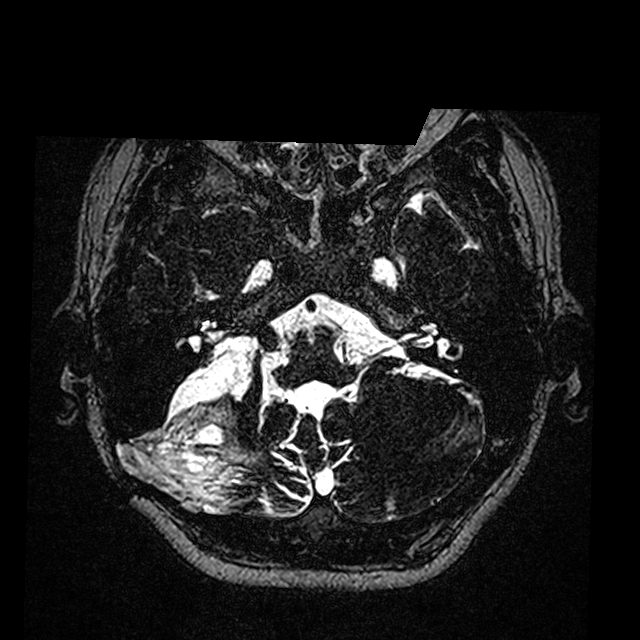
Axial 1.5 T MRI through the temporal bones and posterior fossa of a male patient; standard radiological display.
T2-weighted 3D SPACE image, slice 31/72 from the bottom; slice spacing 0.6 mm.
FINDINGS:
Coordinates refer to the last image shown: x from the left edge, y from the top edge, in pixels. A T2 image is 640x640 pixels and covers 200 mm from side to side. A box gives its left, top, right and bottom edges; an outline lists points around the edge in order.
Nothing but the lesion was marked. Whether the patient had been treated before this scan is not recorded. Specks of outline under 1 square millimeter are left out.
On the patient's right side there is a vestibular schwannoma: box [256, 327, 277, 352]. On this slice it is 9 mm along its longest axis and 6.3 mm across. Its signal is lower than that of CSF on this sequence.
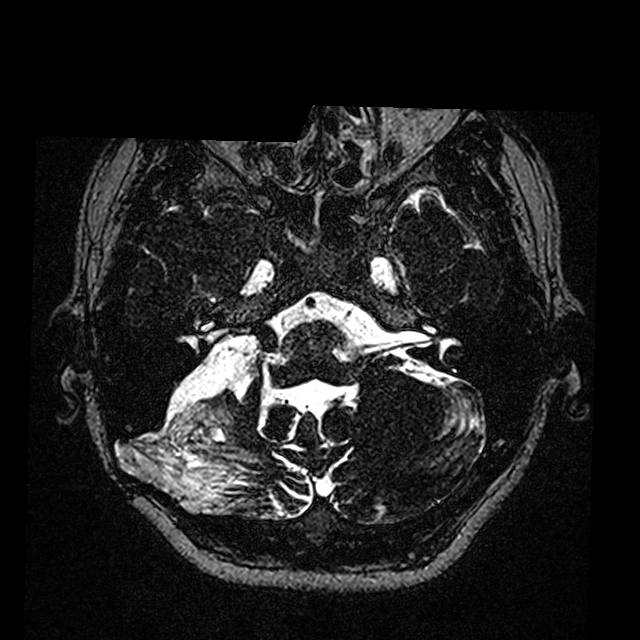
Slice 33 of 72.
The tumor on this image: box [252, 325, 278, 353]. On this slice it is 10 mm along its longest axis and 6.7 mm across. Compared with the bright fluid it appears gray.
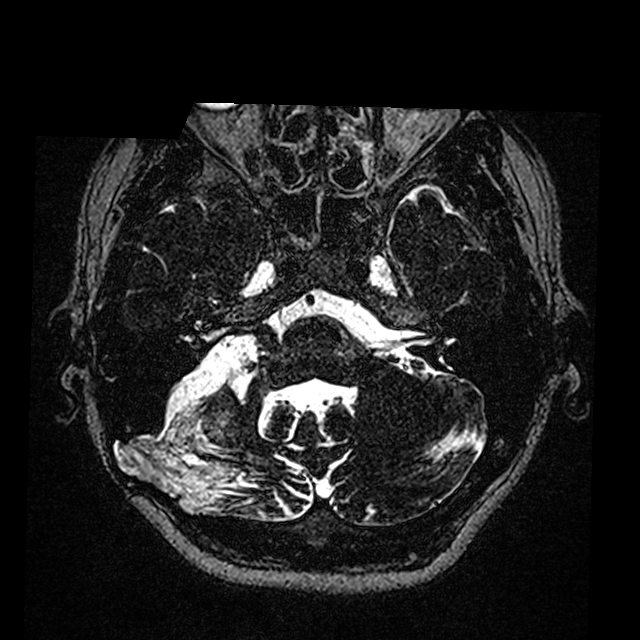
Slice 35 of 72.
The tumor on this image: outline (232, 328), (232, 332), (234, 334), (256, 335), (263, 348), (270, 348), (278, 341), (278, 335), (272, 329), (272, 327), (264, 324), (261, 321), (256, 321), (252, 324), (236, 324). On this slice it is 15 mm along its longest axis and 7.9 mm across.
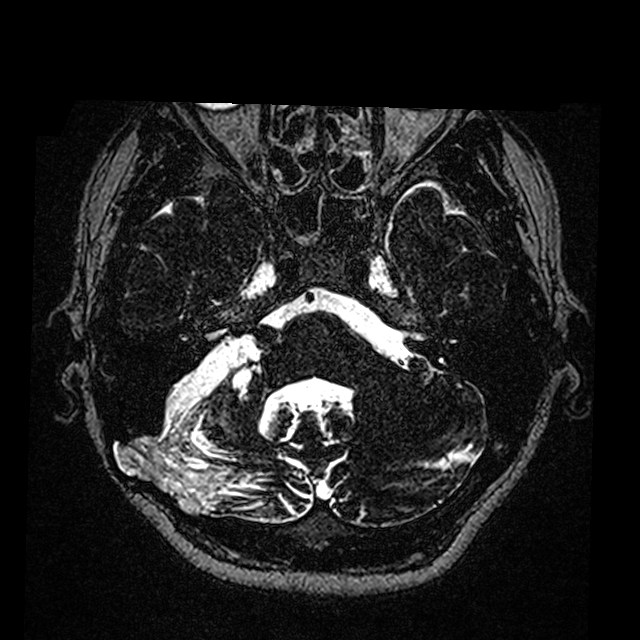
Slice 37 of 72.
The tumor on this image: box [229, 323, 276, 343]. On this slice it is 15 mm along its longest axis and 5.9 mm across. Compared with the bright fluid it appears gray.
IMPRESSION:
These levels pass through the middle part of the tumor, which is 13 mm tall in all.